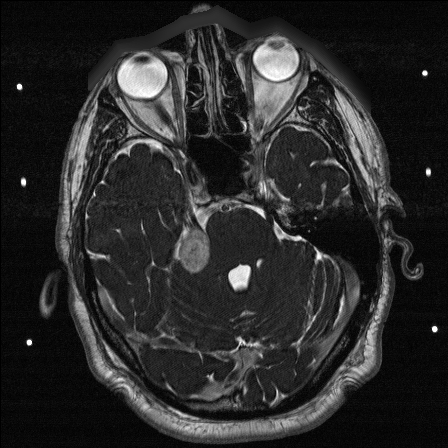
Axial MRI of the head at 1.5 T in a 58-year-old male patient, acquired for Gamma Knife radiosurgery planning. The patient's right is on the left of the image.
Slice 28 of 80, heavily T2-weighted 3D CISS (1.5 mm spacing, numbered from below).
FINDINGS:
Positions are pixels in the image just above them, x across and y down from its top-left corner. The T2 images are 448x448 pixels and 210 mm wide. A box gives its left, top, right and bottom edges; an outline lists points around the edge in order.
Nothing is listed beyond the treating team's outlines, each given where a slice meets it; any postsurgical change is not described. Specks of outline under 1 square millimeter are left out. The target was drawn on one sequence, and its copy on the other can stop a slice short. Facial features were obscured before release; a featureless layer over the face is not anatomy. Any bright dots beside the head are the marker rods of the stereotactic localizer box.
On the patient's right side there is a vestibular schwannoma: box x1=179, y1=229, x2=210, y2=274. Longest in-plane diameter 21 mm, perpendicular width 15 mm. Compared with the bright fluid it appears gray.
Impression:
This level passes through the upper part of the tumor, which is 24 mm tall in all.